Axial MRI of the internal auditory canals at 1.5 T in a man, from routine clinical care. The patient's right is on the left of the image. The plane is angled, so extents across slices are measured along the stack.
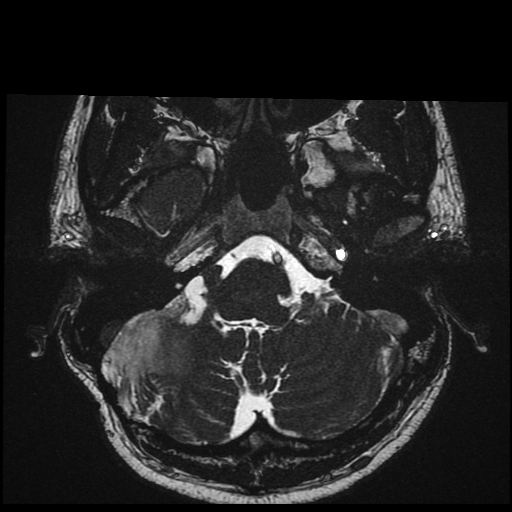
Slice 28 of 76, high-resolution T2-weighted (FIESTA) (0.5 mm spacing, numbered from below).
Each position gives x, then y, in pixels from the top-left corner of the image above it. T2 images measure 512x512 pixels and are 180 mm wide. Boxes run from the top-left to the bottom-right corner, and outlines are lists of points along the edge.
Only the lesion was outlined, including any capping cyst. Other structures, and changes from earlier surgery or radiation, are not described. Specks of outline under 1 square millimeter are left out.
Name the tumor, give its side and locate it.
Right vestibular schwannoma: outline [221,265], [211,265], [202,276], [195,277], [185,287], [188,309], [179,316], [182,324], [193,325], [203,317], [208,306], [203,294], [209,292], [209,288], [216,286], [220,281]. Longest in-plane diameter 25 mm, perpendicular width 11 mm.
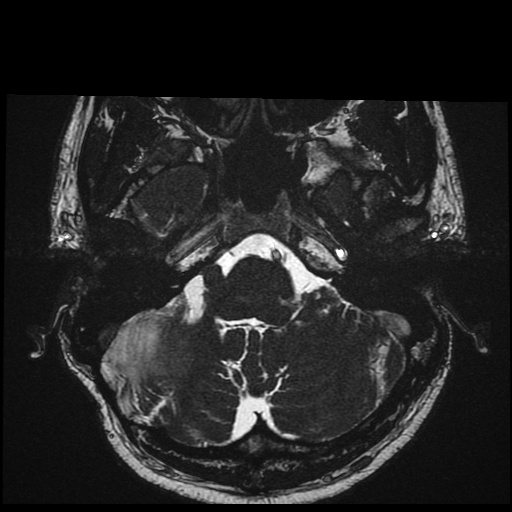
Slice 30 of 76, 1 mm higher.
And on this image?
Tumor: outline [221,266], [212,265], [206,267], [201,275], [191,279], [185,286], [184,293], [187,307], [182,315], [182,322], [184,324], [194,325], [198,323], [200,317], [204,314], [207,304], [205,292], [209,292], [223,281], [223,271]. Longest in-plane diameter 24 mm, perpendicular width 11 mm.
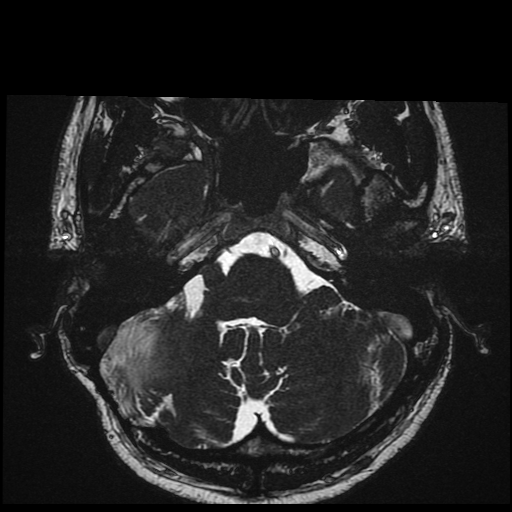
Slice 32 of 76, 1 mm higher.
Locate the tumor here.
Tumor: outline [220,264], [209,264], [202,267], [202,273], [200,275], [195,275], [185,283], [185,317], [188,321], [204,315], [204,309], [201,304], [205,299], [205,292], [215,289], [224,281], [224,273]. Longest in-plane diameter 23 mm, perpendicular width 12 mm.
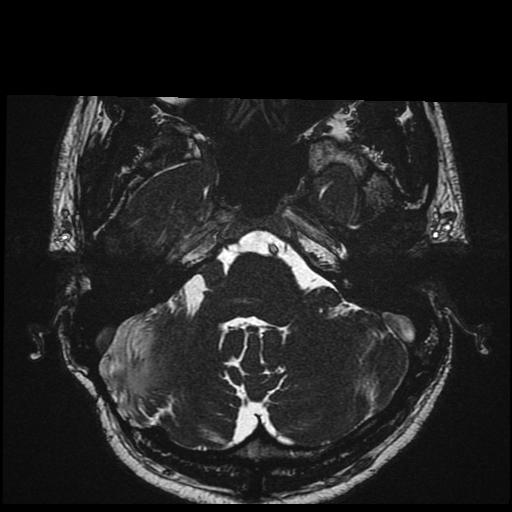
Slice 34 of 76, 1 mm higher.
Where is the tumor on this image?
Tumor: outline [222,261], [214,260], [207,265], [201,266], [200,273], [194,275], [185,284], [184,288], [187,295], [185,302], [186,318], [191,319], [201,305], [204,293], [207,290], [215,289], [226,281]. Longest in-plane diameter 24 mm, perpendicular width 12 mm.
These levels pass through the middle part of a right vestibular schwannoma that spans 14 mm from bottom to top.